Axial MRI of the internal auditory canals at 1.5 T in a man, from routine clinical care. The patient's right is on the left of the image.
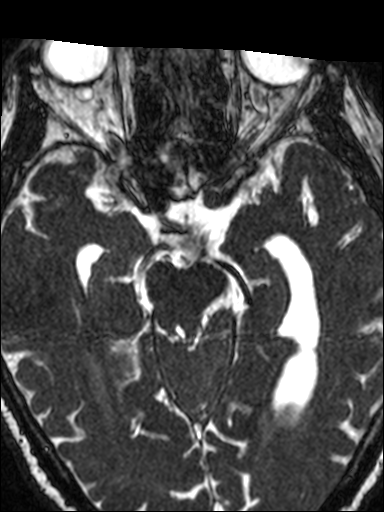
High-resolution T2-weighted (CISS), slice 80 of 88 (counted upward, 0.7 mm apart).
Findings:
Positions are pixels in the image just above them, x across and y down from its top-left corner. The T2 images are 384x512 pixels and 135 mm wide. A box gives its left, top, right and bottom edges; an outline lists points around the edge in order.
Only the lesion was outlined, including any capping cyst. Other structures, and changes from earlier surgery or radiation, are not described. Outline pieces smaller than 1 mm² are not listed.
Left acoustic neuroma (vestibular schwannoma): outline [232,312], [230,312], [228,309], [220,309], [218,312], [216,312], [205,325], [204,335], [214,336], [214,335], [219,335], [219,334], [222,334], [222,333], [229,331], [231,329], [231,324], [232,324]. It measures 13 x 8 mm on this slice (longest diameter and the width at right angles to it). Compared with the bright fluid it appears gray.
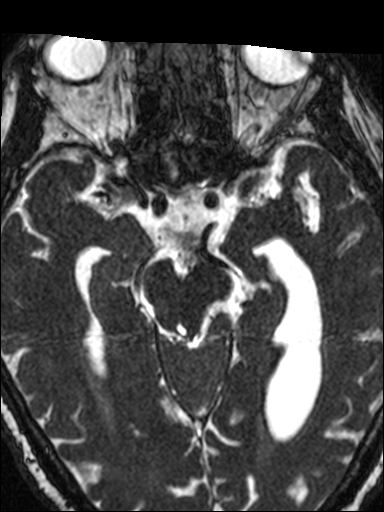
Slice 82 of 88.
The tumor on this image: outline [227,314], [219,313], [218,316], [211,322], [209,330], [208,330], [208,333], [210,336], [217,336], [221,333], [225,333], [225,332], [229,331], [229,329], [230,329], [230,318]. It measures 9.7 x 6.9 mm on this slice (longest diameter and the width at right angles to it). It is darker than the cerebrospinal fluid.
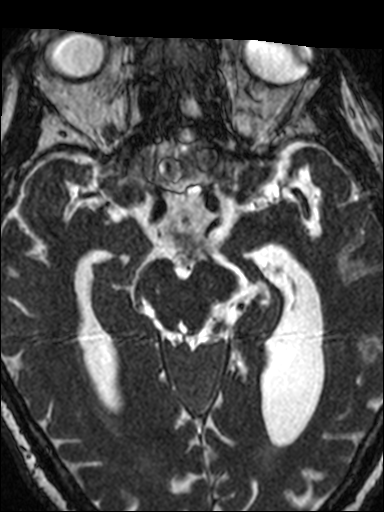
Slice 84 of 88.
The tumor on this image: box {"left": 214, "top": 323, "right": 226, "bottom": 332}. It measures 5.2 x 3.2 mm on this slice (longest diameter and the width at right angles to it).
Impression:
These levels pass through the upper part of a left acoustic neuroma (vestibular schwannoma) that spans 43 mm from bottom to top.